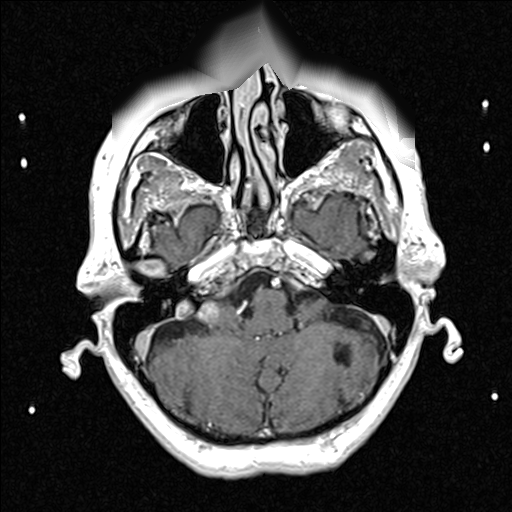
77-year-old female patient. Axial 1.5 T MRI through the skull base and posterior fossa, done to plan Gamma Knife treatment; right side of the patient on the left.
Contrast-enhanced T1-weighted 3D gradient-echo, slice 33 of 120 (counted upward, 1.5 mm apart).
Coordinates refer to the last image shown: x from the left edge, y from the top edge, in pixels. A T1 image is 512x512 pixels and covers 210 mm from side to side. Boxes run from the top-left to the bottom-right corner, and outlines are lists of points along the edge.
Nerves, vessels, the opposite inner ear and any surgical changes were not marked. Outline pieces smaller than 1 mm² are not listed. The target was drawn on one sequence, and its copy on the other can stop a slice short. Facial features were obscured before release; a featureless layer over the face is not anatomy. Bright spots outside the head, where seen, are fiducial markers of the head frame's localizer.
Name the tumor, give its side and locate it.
Right vestibular schwannoma (acoustic neuroma): outline (218, 317), (213, 319), (206, 318), (204, 316), (201, 310), (202, 305), (209, 303), (215, 303), (219, 310). Longest in-plane diameter 7.9 mm, perpendicular width 7 mm. It is bright after contrast. This is the lowest slice with a tumor outline.
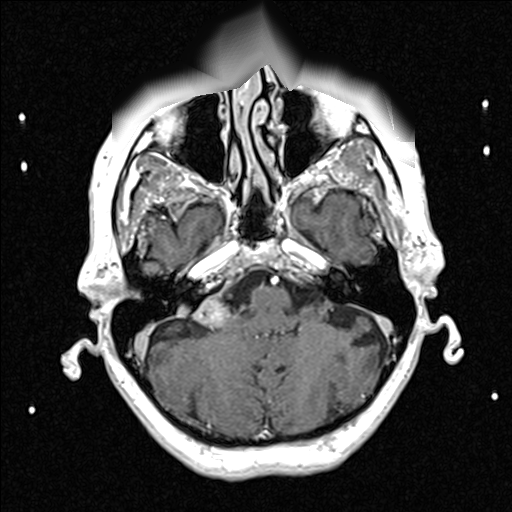
Contrast-enhanced T1-weighted 3D gradient-echo, one slice higher (34/120).
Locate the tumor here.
Schwannoma, outline (205, 300), (215, 299), (224, 302), (227, 306), (230, 315), (223, 325), (214, 326), (205, 323), (200, 317), (198, 314), (199, 309). Longest in-plane diameter 13 mm, perpendicular width 11 mm. It enhances and is brighter than brain.
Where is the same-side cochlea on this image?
Right cochlea: box [177, 284, 192, 294].
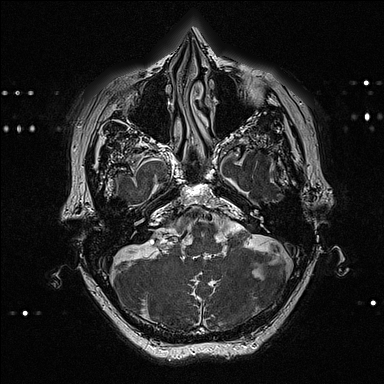
The matching T2-weighted 3D turbo spin-echo slice (24 of 40).
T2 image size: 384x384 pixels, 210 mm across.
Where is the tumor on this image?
Schwannoma, outline (172, 241), (168, 247), (162, 248), (155, 246), (152, 241), (151, 237), (156, 231), (163, 230), (168, 232), (170, 234). Longest in-plane diameter 11 mm, perpendicular width 9.7 mm.
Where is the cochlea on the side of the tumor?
Right cochlea: box [134, 218, 146, 226].
These levels pass through the lower part of the tumor, which is 18 mm tall in all.
At its closest, the tumor reaches to within a millimeter of the cochlea.